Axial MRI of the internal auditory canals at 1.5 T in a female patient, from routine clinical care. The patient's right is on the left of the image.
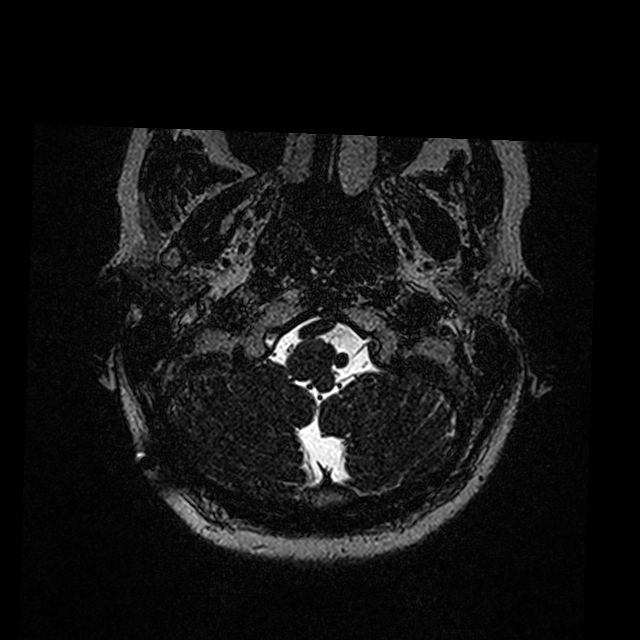
High-resolution T2-weighted (SPACE) image, slice 21/104 from the bottom; slice spacing 0.6 mm.
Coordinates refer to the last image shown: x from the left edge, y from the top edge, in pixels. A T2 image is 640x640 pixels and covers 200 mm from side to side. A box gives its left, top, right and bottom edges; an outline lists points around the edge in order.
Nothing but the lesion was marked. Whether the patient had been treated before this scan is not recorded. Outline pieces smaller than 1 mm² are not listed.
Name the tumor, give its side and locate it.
There is a left-sided acoustic neuroma (vestibular schwannoma), box [338, 332, 356, 351]. Longest in-plane diameter 6.4 mm, perpendicular width 5.8 mm.
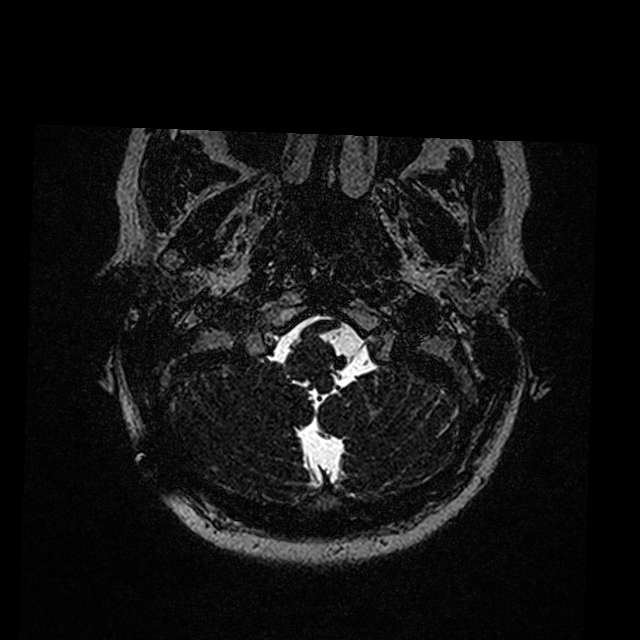
Slice 23 of 104, 1.2 mm higher.
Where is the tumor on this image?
Tumor: outline (341, 331), (337, 335), (335, 335), (333, 340), (333, 346), (337, 353), (341, 354), (345, 358), (350, 358), (355, 352), (360, 350), (360, 345), (363, 342), (363, 339), (359, 335), (353, 333), (351, 330). Longest in-plane diameter 9.6 mm, perpendicular width 8.8 mm.
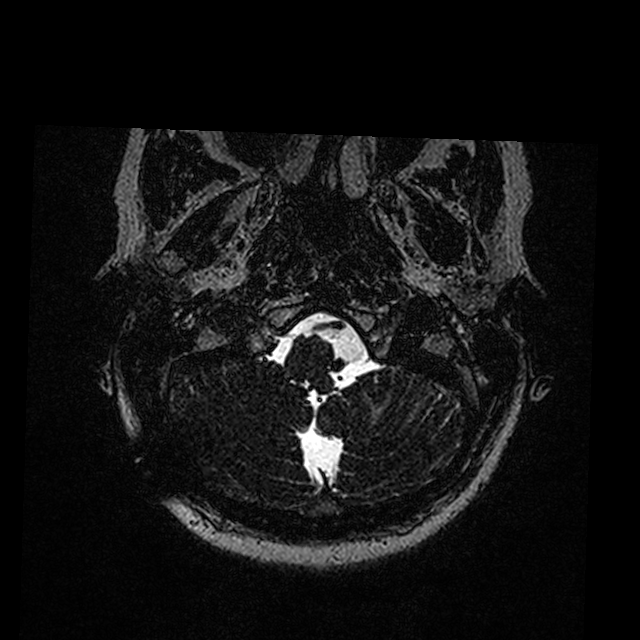
Slice 25 of 104, 1.2 mm higher.
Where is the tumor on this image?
Tumor: outline (354, 332), (343, 334), (342, 337), (337, 339), (334, 343), (335, 352), (345, 362), (360, 360), (365, 354), (364, 344), (362, 343), (358, 335). Longest in-plane diameter 10 mm, perpendicular width 9.7 mm.
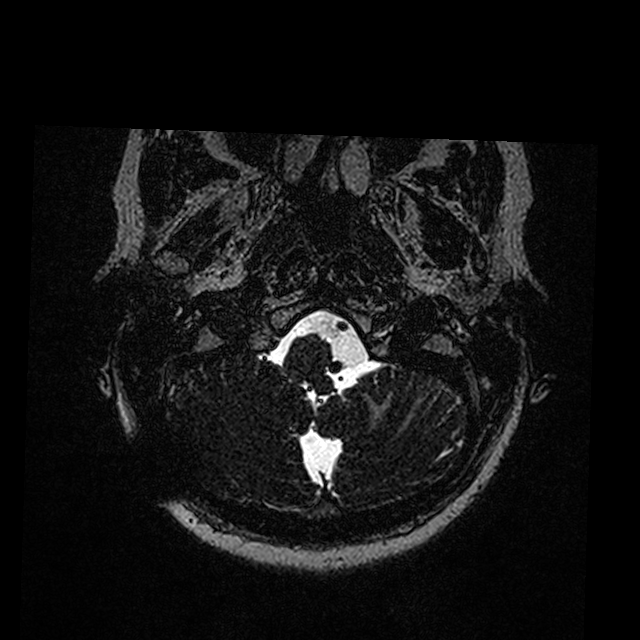
Slice 27 of 104, 1.2 mm higher.
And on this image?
Tumor: outline (346, 332), (340, 335), (330, 344), (330, 353), (332, 354), (334, 361), (336, 361), (340, 367), (357, 367), (368, 359), (368, 349), (351, 332). Longest in-plane diameter 13 mm, perpendicular width 11 mm.
These levels pass through the lower part of a left acoustic neuroma (vestibular schwannoma) that spans 44 mm from bottom to top.